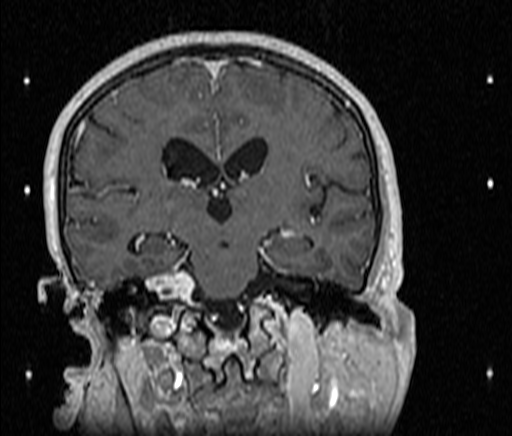
67-year-old woman. Coronal views rebuilt from the axial 3D planning MRI (1.5 T), patient's right on the left.
Contrast-enhanced T1-weighted 3D gradient-echo, coronal plane 1 of 3, front to back.
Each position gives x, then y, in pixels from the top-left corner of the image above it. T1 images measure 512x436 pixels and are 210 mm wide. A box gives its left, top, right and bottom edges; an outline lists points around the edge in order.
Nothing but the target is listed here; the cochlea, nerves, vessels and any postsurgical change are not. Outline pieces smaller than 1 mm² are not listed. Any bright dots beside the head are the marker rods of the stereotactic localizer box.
Right acoustic neuroma (vestibular schwannoma): box (x1=145 y1=272 x2=195 y2=301). It measures 21 mm from side to side and 12 mm from top to bottom in this plane. It is bright after contrast.
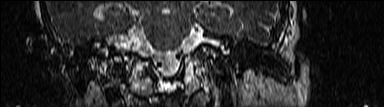
Thin-slice T2-weighted TSE, same coronal plane.
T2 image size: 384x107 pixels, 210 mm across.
Tumor: box (x1=106 y1=32 x2=144 y2=53). It measures 21 mm from side to side and 11 mm from top to bottom in this plane.
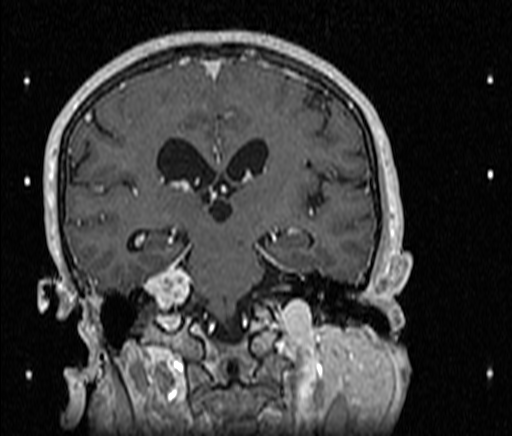
Contrast-enhanced T1-weighted 3D gradient-echo, coronal plane 2 of 3, front to back.
Tumor: box (x1=144 y1=266 x2=192 y2=313). It measures 20 mm from side to side and 19 mm from top to bottom in this plane.
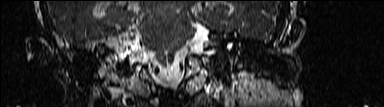
Thin-slice T2-weighted TSE, same coronal plane.
Tumor: box (x1=106 y1=27 x2=142 y2=62). It measures 20 mm from side to side and 19 mm from top to bottom in this plane.
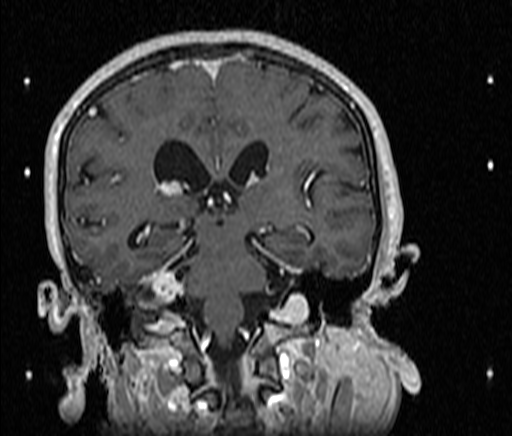
Contrast-enhanced T1-weighted 3D gradient-echo, coronal plane 3 of 3, front to back.
Tumor: box (x1=153 y1=274 x2=184 y2=301). It measures 13 mm from side to side and 11 mm from top to bottom in this plane. It is bright after contrast.
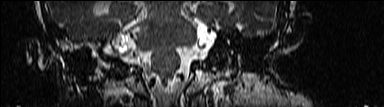
Thin-slice T2-weighted TSE, same coronal plane.
Tumor: box (x1=113 y1=34 x2=135 y2=54). It measures 12 mm from side to side and 11 mm from top to bottom in this plane.
From the outlines on all axial T1 slices, the tumor spans 22 mm from side to side, 16 mm from front to back and 20 mm from bottom to top; its volume is 2.1 cm³.